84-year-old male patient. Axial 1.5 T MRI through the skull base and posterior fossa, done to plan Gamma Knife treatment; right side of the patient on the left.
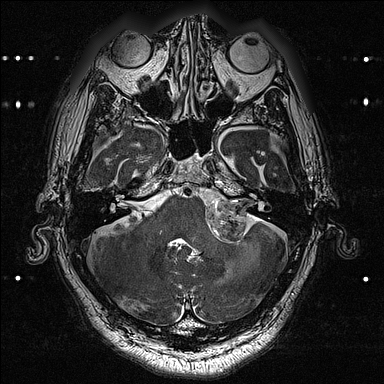
High-resolution T2-weighted image, slice 20/40 from the bottom; slice spacing 1.5 mm.
Findings:
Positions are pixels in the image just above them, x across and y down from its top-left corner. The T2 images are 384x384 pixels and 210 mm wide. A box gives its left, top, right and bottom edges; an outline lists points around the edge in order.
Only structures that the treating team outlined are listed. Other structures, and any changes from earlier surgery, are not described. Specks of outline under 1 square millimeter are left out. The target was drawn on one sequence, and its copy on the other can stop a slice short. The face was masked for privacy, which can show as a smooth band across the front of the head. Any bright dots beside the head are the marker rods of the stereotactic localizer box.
There is a left-sided vestibular schwannoma (acoustic neuroma), outline (256 202), (247 208), (248 224), (242 238), (237 242), (225 242), (217 237), (205 220), (206 209), (212 202), (221 197), (248 198). Longest in-plane diameter 30 mm, perpendicular width 26 mm.
Impression:
This level passes through the middle part of the tumor, which is 30 mm tall in all.